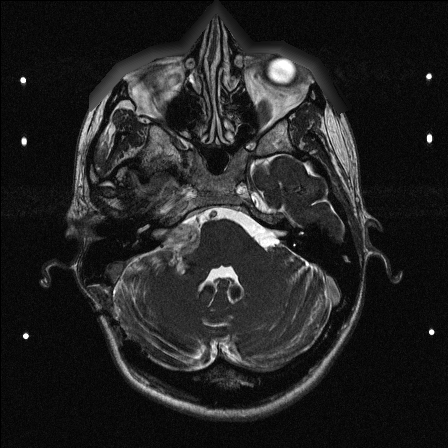
Axial MRI of the head at 1.5 T in a 28-year-old woman, acquired for Gamma Knife radiosurgery planning. The patient's right is on the left of the image.
Slice 31 of 80, CISS (1.5 mm spacing, numbered from below).
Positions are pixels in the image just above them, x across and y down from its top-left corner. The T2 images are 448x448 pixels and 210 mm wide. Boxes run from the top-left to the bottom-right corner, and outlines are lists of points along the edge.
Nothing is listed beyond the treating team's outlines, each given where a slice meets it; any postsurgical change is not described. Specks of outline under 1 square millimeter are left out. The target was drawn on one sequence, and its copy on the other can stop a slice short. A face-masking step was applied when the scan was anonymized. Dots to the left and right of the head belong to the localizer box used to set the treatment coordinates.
Vestibular schwannoma on the right, outline (200,234), (197,246), (193,251), (184,254), (178,254), (176,248), (165,244), (165,237), (178,226), (182,224), (193,225). It measures 17 x 14 mm on this slice (longest diameter and the width at right angles to it). It is darker than the cerebrospinal fluid.
Right cochlea: box (x1=139 y1=225 x2=149 y2=232).
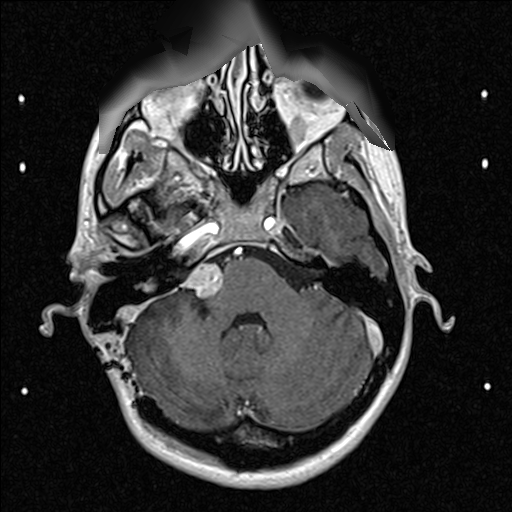
Nearly the same level, contrast-enhanced T1-weighted, slice 33/120.
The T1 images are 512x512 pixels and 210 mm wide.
The tumor on this image: outline (185,286), (185,282), (201,264), (216,265), (222,274), (222,286), (214,295), (206,297), (198,296), (195,289). It measures 16 x 14 mm on this slice (longest diameter and the width at right angles to it). It enhances and is brighter than brain.
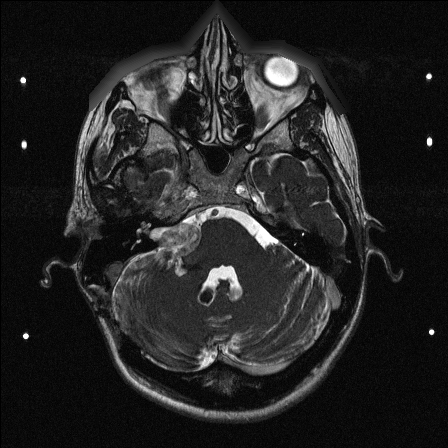
Next slice up, CISS (32 of 80).
The tumor on this image: outline (201,233), (196,247), (193,251), (183,256), (176,254), (176,249), (162,246), (161,240), (159,238), (167,230), (184,224), (196,227). It measures 20 x 15 mm on this slice (longest diameter and the width at right angles to it). Compared with the bright fluid it appears gray.
Right cochlea: box (x1=141 y1=222 x2=151 y2=229).
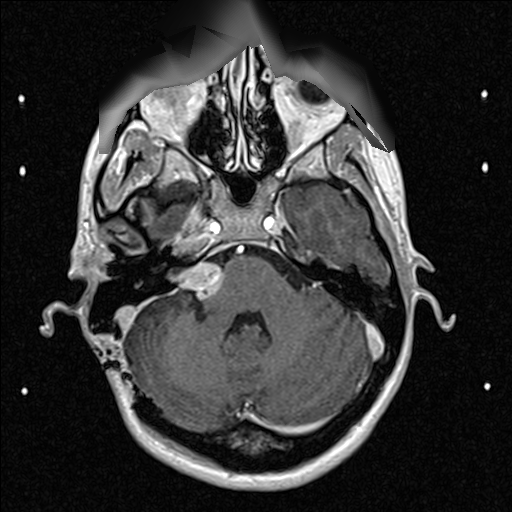
Nearly the same level, contrast-enhanced T1-weighted, slice 34/120.
The tumor on this image: outline (205,263), (217,265), (224,274), (220,287), (215,294), (204,299), (198,297), (196,291), (180,286), (181,283), (177,279), (185,271). It measures 19 x 15 mm on this slice (longest diameter and the width at right angles to it). The lesion enhances.
Right cochlea: box (x1=155 y1=263 x2=167 y2=270).
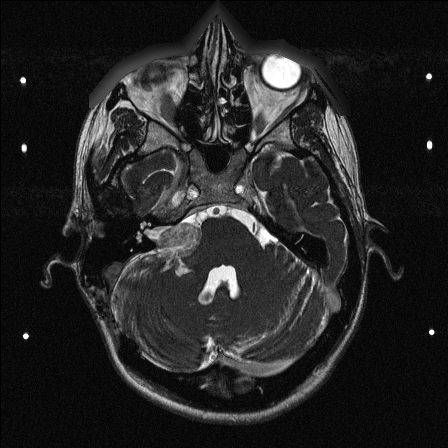
Next slice up, CISS (33 of 80).
The tumor on this image: outline (201,232), (201,237), (197,241), (194,250), (189,255), (185,257), (175,255), (175,250), (168,248), (160,248), (158,243), (158,238), (163,232), (170,227), (179,224), (193,225). It measures 21 x 16 mm on this slice (longest diameter and the width at right angles to it). Its signal is lower than that of CSF on this sequence.
Right cochlea: 2 parts, box (x1=140 y1=222 x2=146 y2=229); box (x1=147 y1=223 x2=151 y2=226).
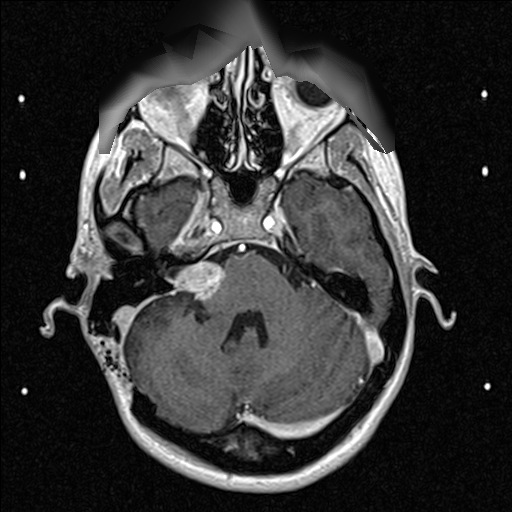
Nearly the same level, contrast-enhanced T1-weighted, slice 35/120.
The tumor on this image: outline (176,279), (182,271), (190,266), (204,263), (219,266), (225,272), (219,288), (210,298), (205,300), (195,298), (195,292), (178,290). It measures 20 x 15 mm on this slice (longest diameter and the width at right angles to it).
Right cochlea: 2 parts, box (x1=155 y1=261 x2=162 y2=269); box (x1=163 y1=262 x2=167 y2=266).
These levels pass through the middle part of a right vestibular schwannoma that spans 27 mm from bottom to top.
At their closest over all slices, the outlines of the tumor and the cochlea are 5.9 mm apart.